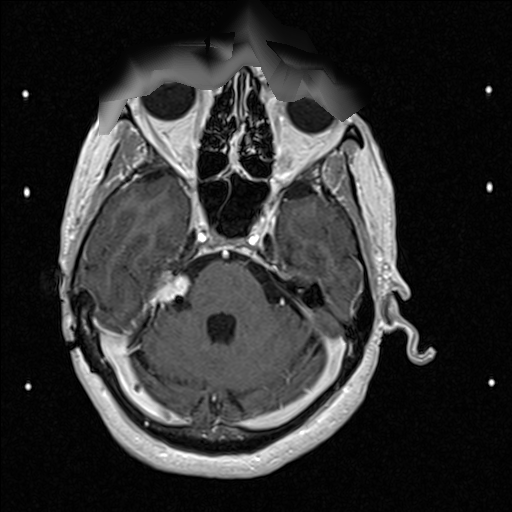
Stereotactic planning MRI (1.5 T), axial, 67-year-old woman. Standard radiological display.
T1-weighted with contrast image, slice 45/120 from the bottom; slice spacing 1.5 mm.
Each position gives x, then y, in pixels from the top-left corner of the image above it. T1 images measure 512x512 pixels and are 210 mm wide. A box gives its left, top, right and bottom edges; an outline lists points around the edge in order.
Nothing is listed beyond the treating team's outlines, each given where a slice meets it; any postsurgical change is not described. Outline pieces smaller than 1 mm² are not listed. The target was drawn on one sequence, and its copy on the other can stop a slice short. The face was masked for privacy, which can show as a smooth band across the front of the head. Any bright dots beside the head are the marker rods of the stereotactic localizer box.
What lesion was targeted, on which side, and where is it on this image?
On the patient's right side there is an acoustic neuroma (vestibular schwannoma): box [156, 272, 190, 299]. On this slice it is 14 mm along its longest axis and 12 mm across. Enhancement is heterogeneous, with some poorly enhancing parts.
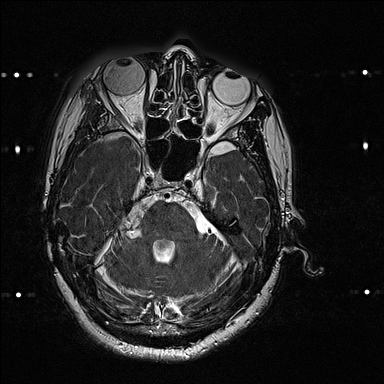
High-resolution T2-weighted image at about the same level (slice 28 of 40).
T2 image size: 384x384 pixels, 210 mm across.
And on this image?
The tumor on this image: box [116, 210, 139, 228]. On this slice it is 13 mm along its longest axis and 11 mm across.
This level passes through the upper part of a right acoustic neuroma (vestibular schwannoma) that spans 20 mm from bottom to top.